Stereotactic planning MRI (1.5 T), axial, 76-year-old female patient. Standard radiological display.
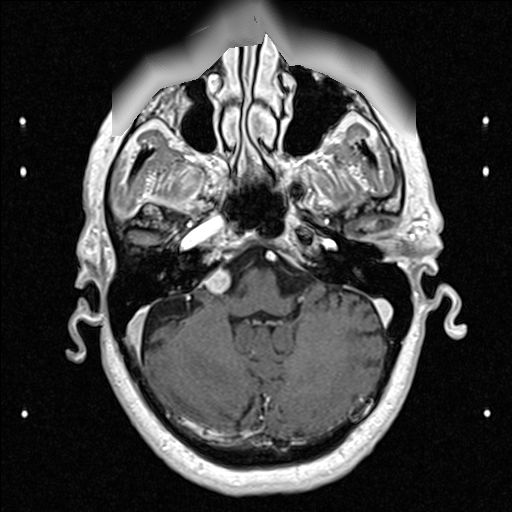
Slice 35 of 120, contrast-enhanced T1-weighted (1.5 mm spacing, numbered from below).
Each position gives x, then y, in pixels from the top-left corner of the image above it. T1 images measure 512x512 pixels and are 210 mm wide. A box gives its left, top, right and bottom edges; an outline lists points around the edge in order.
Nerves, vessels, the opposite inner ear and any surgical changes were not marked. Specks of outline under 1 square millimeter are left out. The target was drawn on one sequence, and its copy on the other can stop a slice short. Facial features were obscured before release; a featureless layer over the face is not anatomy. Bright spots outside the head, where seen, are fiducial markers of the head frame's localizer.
On the patient's right side there is a vestibular schwannoma (acoustic neuroma): box {"x1": 205, "y1": 269, "x2": 230, "y2": 294}. It measures 10 x 9.5 mm on this slice (longest diameter and the width at right angles to it). The lesion enhances fairly homogeneously.
Cochlea on the right, 2 parts, box {"x1": 177, "y1": 254, "x2": 184, "y2": 263}; box {"x1": 185, "y1": 253, "x2": 191, "y2": 260}.
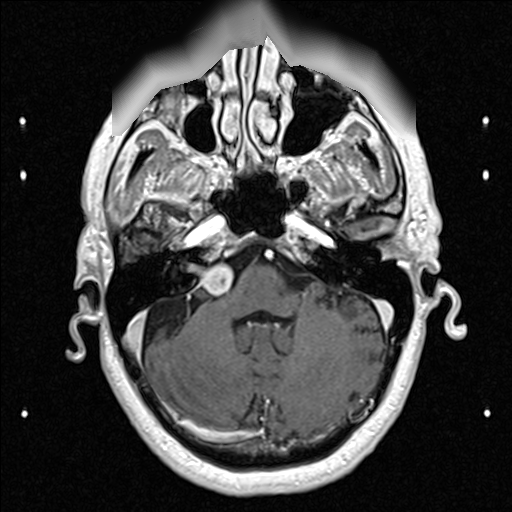
Slice 36 of 120, contrast-enhanced T1-weighted.
Tumor: box {"x1": 188, "y1": 264, "x2": 233, "y2": 296}. It measures 19 x 13 mm on this slice (longest diameter and the width at right angles to it). It enhances and is brighter than brain.
Cochlea on the right, box {"x1": 177, "y1": 254, "x2": 190, "y2": 263}.
These levels pass through the lower part of a right vestibular schwannoma (acoustic neuroma) that spans 16 mm from bottom to top.
The shortest distance from the tumor to the cochlea, over all slices, is 2.4 mm.